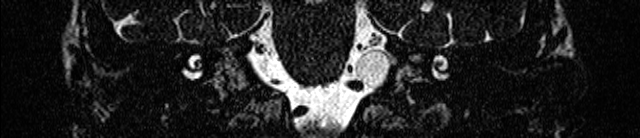
Routine clinical MRI of the inner ear region (coronal, 1.5 T), male patient; right side of the patient on the left. The slices were reformatted from a 3D acquisition.
Slice 30 of 100, thin-slice T2-weighted (0.4 mm spacing, numbered from anterior to posterior).
FINDINGS:
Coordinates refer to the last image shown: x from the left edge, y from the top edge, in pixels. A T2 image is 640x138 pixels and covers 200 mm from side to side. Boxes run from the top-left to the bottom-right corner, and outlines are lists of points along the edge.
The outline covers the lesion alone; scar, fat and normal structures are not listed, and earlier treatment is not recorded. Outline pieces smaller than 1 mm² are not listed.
Left vestibular schwannoma (acoustic neuroma): outline (x=364, y=52), (x=363, y=56), (x=359, y=57), (x=359, y=65), (x=354, y=68), (x=354, y=72), (x=357, y=78), (x=367, y=83), (x=367, y=90), (x=379, y=90), (x=380, y=86), (x=385, y=85), (x=386, y=81), (x=388, y=81), (x=388, y=76), (x=392, y=71), (x=391, y=65), (x=398, y=57), (x=390, y=55), (x=389, y=52). Longest in-plane diameter 16 mm, perpendicular width 13 mm.
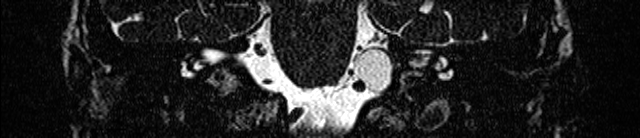
Slice 33 of 100.
Tumor: outline (x=351, y=73), (x=359, y=81), (x=365, y=82), (x=366, y=90), (x=375, y=94), (x=386, y=94), (x=400, y=62), (x=422, y=63), (x=415, y=53), (x=387, y=52), (x=383, y=48), (x=371, y=47), (x=361, y=51), (x=356, y=57). Longest in-plane diameter 22 mm, perpendicular width 15 mm.
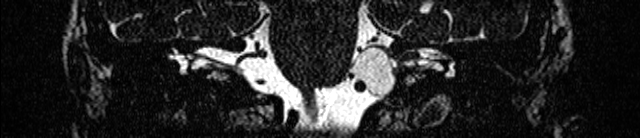
Slice 36 of 100.
Tumor: outline (x=350, y=74), (x=358, y=81), (x=364, y=82), (x=365, y=89), (x=372, y=95), (x=392, y=96), (x=398, y=75), (x=404, y=69), (x=429, y=67), (x=432, y=59), (x=422, y=58), (x=417, y=52), (x=391, y=52), (x=384, y=45), (x=372, y=45), (x=358, y=51), (x=353, y=59). Longest in-plane diameter 26 mm, perpendicular width 17 mm.
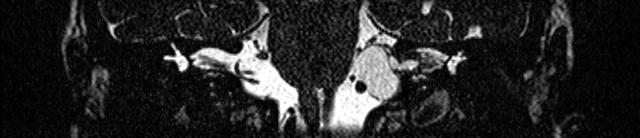
Slice 39 of 100.
Tumor: outline (x=349, y=73), (x=354, y=76), (x=354, y=79), (x=365, y=84), (x=368, y=95), (x=377, y=100), (x=389, y=100), (x=397, y=93), (x=403, y=75), (x=416, y=73), (x=422, y=68), (x=431, y=68), (x=437, y=59), (x=425, y=58), (x=421, y=52), (x=395, y=52), (x=391, y=44), (x=367, y=44), (x=353, y=57). Longest in-plane diameter 28 mm, perpendicular width 18 mm.
Impression:
These levels pass through the front part of the tumor, which measures 29 mm from front to back in all.